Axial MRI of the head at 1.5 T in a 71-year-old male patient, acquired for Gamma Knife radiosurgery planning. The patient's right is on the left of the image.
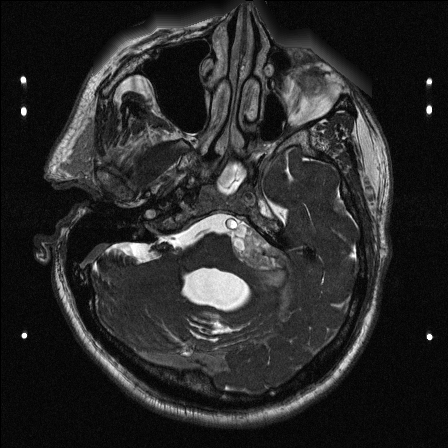
High-resolution T2-weighted (CISS) image, slice 25/80 from the bottom; slice spacing 1.5 mm.
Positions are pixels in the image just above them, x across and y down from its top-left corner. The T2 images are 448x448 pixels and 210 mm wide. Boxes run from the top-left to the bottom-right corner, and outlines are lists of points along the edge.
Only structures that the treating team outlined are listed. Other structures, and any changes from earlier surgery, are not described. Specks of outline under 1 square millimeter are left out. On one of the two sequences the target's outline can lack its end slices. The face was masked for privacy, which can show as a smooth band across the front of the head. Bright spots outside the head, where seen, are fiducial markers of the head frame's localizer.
Vestibular schwannoma on the left, box (x1=231 y1=225 x2=281 y2=269). Longest in-plane diameter 25 mm, perpendicular width 16 mm.
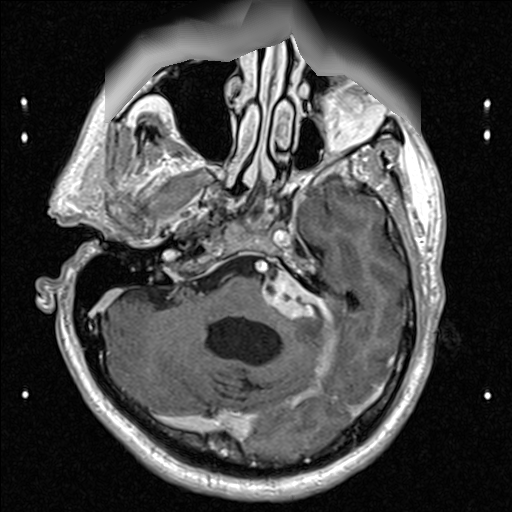
Nearly the same level, T1-weighted with contrast, slice 32/120.
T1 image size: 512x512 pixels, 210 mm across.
The tumor on this image: box (x1=261 y1=268 x2=320 y2=319). Longest in-plane diameter 26 mm, perpendicular width 16 mm. The enhancement is patchy, and part of the lesion stays darker.
The tumor is at its widest on T1 slice 32: 26 x 16 mm. Over all slices it is 27 mm tall, with a volume of 5.7 cm³.